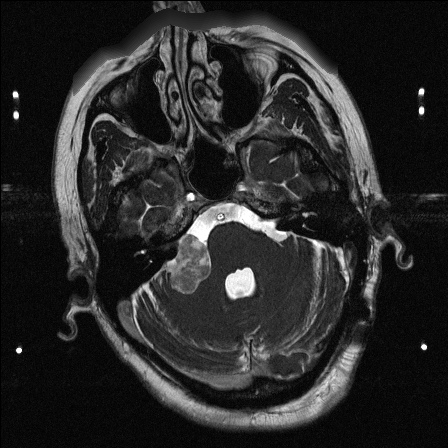
Stereotactic planning MRI (1.5 T), axial, 66-year-old female patient. Standard radiological display.
Heavily T2-weighted 3D CISS image, slice 22/80 from the bottom; slice spacing 1.5 mm.
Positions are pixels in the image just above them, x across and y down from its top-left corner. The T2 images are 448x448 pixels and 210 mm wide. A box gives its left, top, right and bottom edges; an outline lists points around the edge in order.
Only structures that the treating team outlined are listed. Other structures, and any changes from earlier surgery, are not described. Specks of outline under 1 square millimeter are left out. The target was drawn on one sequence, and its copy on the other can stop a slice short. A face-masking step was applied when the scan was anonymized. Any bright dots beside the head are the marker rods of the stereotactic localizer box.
On the patient's right side there is a vestibular schwannoma: outline (193, 293), (181, 292), (174, 289), (170, 284), (170, 278), (176, 264), (176, 256), (174, 250), (167, 250), (166, 248), (168, 243), (187, 234), (197, 239), (207, 248), (211, 260), (210, 275). It measures 28 x 21 mm on this slice (longest diameter and the width at right angles to it). Compared with the bright fluid it appears gray.
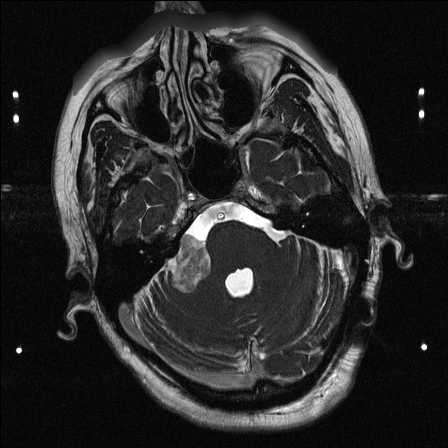
Next slice up, heavily T2-weighted 3D CISS (23 of 80).
The tumor on this image: outline (190, 235), (207, 249), (211, 262), (209, 275), (199, 282), (194, 290), (190, 292), (178, 290), (173, 285), (172, 281), (176, 269), (177, 256), (182, 238), (184, 235). It measures 27 x 19 mm on this slice (longest diameter and the width at right angles to it).
These levels pass through the upper part of a right vestibular schwannoma that spans 21 mm from bottom to top.